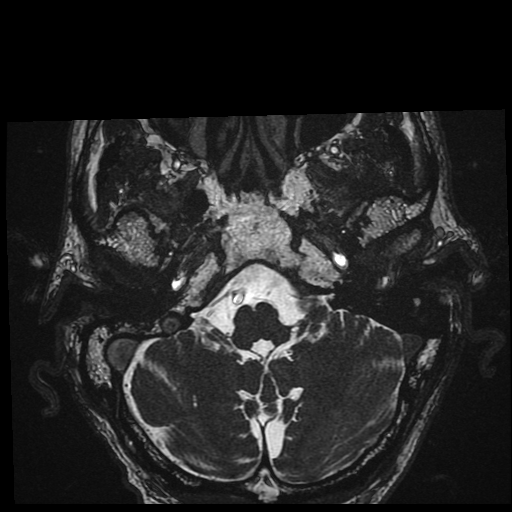
Axial MRI of the internal auditory canals at 1.5 T in a man, from routine clinical care. The patient's right is on the left of the image.
Slice 16 of 64, high-resolution T2-weighted (FIESTA) (0.5 mm spacing, numbered from below).
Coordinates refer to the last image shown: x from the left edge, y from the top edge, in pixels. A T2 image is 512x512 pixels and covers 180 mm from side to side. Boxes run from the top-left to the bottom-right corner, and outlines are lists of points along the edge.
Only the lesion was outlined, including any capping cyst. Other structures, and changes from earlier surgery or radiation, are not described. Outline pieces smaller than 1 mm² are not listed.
There is a left-sided vestibular schwannoma, box {"left": 302, "top": 298, "right": 319, "bottom": 312}. It measures 6.7 x 5.4 mm on this slice (longest diameter and the width at right angles to it). This is the lowest slice with a tumor outline.
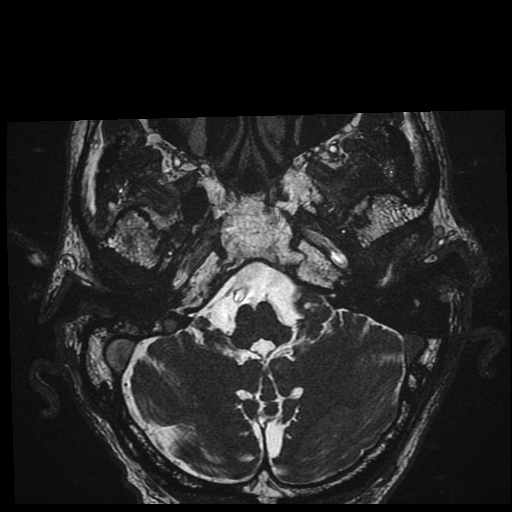
Slice 18 of 64, 1 mm higher.
Schwannoma, box {"left": 293, "top": 285, "right": 327, "bottom": 320}. It measures 13 x 9.9 mm on this slice (longest diameter and the width at right angles to it). Its signal is lower than that of CSF on this sequence.
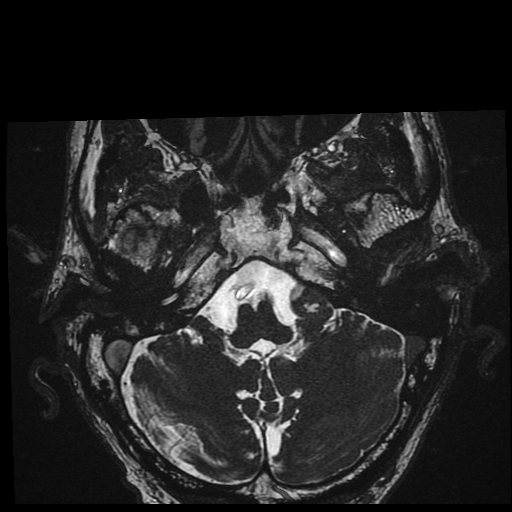
Slice 20 of 64, 1 mm higher.
Schwannoma, box {"left": 290, "top": 283, "right": 329, "bottom": 320}. It measures 15 x 11 mm on this slice (longest diameter and the width at right angles to it). Compared with the bright fluid it appears gray.
These levels pass through the lower part of the tumor, which is 17 mm tall in all.